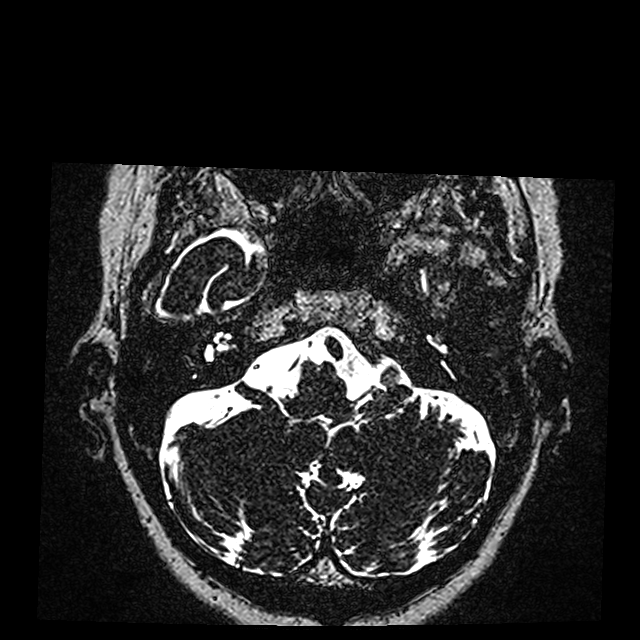
Axial 1.5 T MRI through the temporal bones and posterior fossa of a woman; standard radiological display.
T2-weighted 3D SPACE image, slice 19/72 from the bottom; slice spacing 0.6 mm.
Findings:
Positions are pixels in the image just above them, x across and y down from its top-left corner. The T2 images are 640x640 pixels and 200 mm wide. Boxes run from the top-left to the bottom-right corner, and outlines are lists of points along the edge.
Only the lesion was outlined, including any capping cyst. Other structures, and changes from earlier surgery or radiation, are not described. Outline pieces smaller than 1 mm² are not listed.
Left acoustic neuroma (vestibular schwannoma): box {"left": 381, "top": 366, "right": 398, "bottom": 390}. Longest in-plane diameter 7.8 mm, perpendicular width 5.3 mm. Its signal is lower than that of CSF on this sequence.
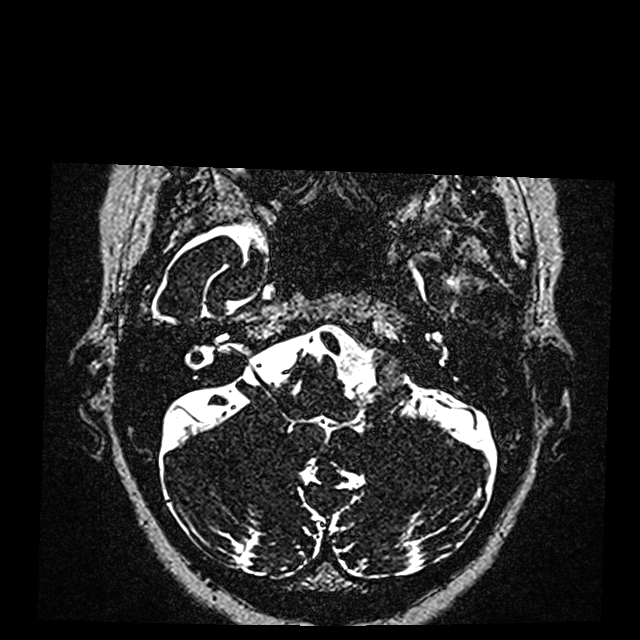
Slice 21 of 72.
The tumor on this image: box {"left": 373, "top": 349, "right": 404, "bottom": 393}. Longest in-plane diameter 15 mm, perpendicular width 10 mm.
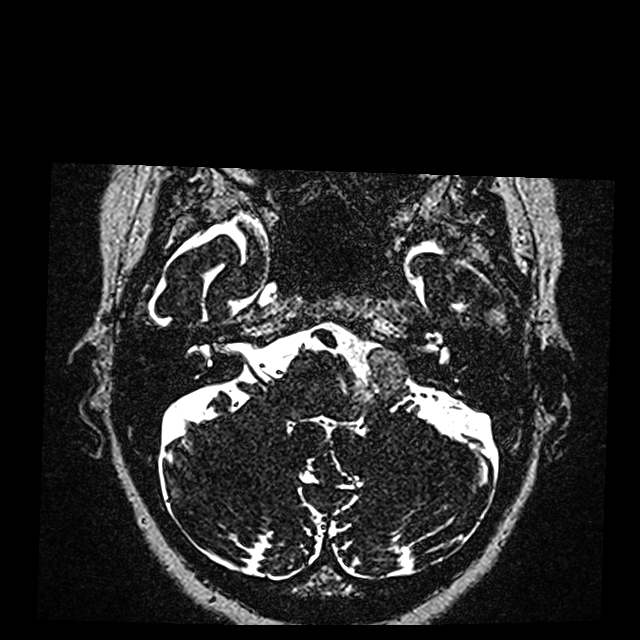
Slice 23 of 72.
The tumor on this image: box {"left": 366, "top": 347, "right": 410, "bottom": 400}. Longest in-plane diameter 17 mm, perpendicular width 13 mm.
Impression:
These levels pass through the lower part of a left acoustic neuroma (vestibular schwannoma) that spans 17 mm from bottom to top.